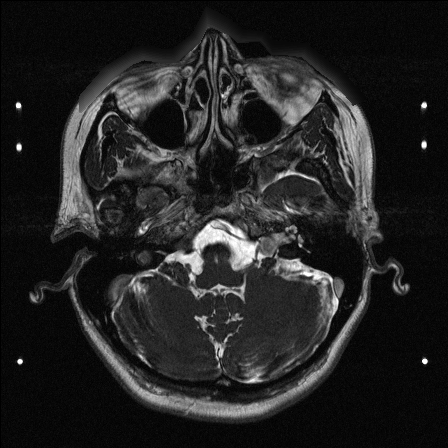
53-year-old female patient. Axial 1.5 T MRI through the skull base and posterior fossa, done to plan Gamma Knife treatment; right side of the patient on the left.
Slice 23 of 80, heavily T2-weighted 3D CISS (1.5 mm spacing, numbered from below).
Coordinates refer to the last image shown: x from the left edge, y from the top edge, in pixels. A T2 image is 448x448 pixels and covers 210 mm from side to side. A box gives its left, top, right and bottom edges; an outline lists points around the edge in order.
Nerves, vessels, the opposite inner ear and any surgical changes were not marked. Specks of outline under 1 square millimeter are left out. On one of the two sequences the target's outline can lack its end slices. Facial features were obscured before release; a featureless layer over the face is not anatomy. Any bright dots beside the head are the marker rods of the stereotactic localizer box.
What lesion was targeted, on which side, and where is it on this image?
Left acoustic neuroma (vestibular schwannoma): outline [280, 239], [277, 251], [272, 254], [264, 255], [259, 251], [259, 243], [263, 237], [271, 235], [277, 236]. Longest in-plane diameter 11 mm, perpendicular width 9 mm. It is darker than the cerebrospinal fluid.
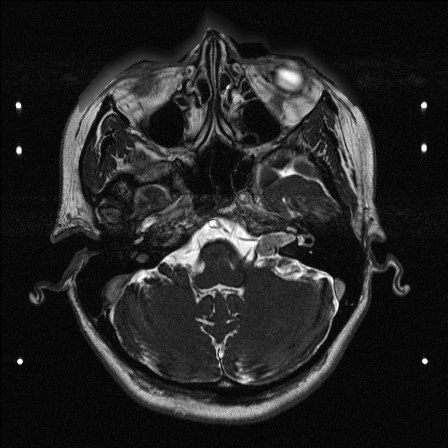
Next slice up, heavily T2-weighted 3D CISS (24 of 80).
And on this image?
The tumor on this image: outline [285, 235], [281, 247], [269, 256], [261, 255], [257, 253], [257, 245], [261, 238], [264, 235], [270, 233]. Longest in-plane diameter 15 mm, perpendicular width 9.3 mm. It is darker than the cerebrospinal fluid.
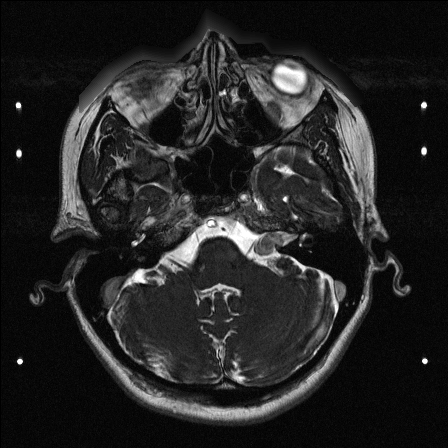
Next slice up, heavily T2-weighted 3D CISS (25 of 80).
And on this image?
The tumor on this image: outline [283, 233], [285, 238], [284, 244], [270, 254], [267, 256], [259, 255], [255, 252], [256, 244], [263, 235], [270, 232], [281, 232]. Longest in-plane diameter 16 mm, perpendicular width 9.3 mm.
These levels pass through the middle part of a left acoustic neuroma (vestibular schwannoma) that spans 12 mm from bottom to top.